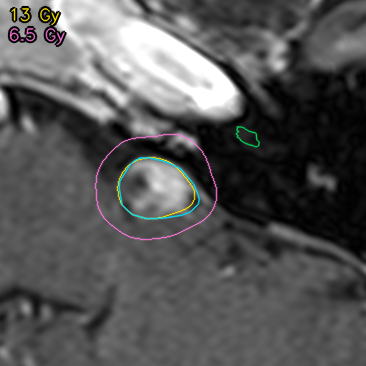
Radiosurgery plan review: outlines and dose lines on magnified axial MRI, field 50 mm wide, radiological orientation. 52-year-old man.
Lower level, T1-weighted with contrast.
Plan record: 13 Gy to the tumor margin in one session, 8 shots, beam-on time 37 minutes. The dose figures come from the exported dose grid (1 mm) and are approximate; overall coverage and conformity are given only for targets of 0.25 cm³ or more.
A left vestibular schwannoma is outlined in cyan. The prescription dose of 13 Gy is drawn in yellow and the 6.5 Gy isodose in pink. Green: the left cochlea. On this slice about 94% of the target is inside the prescription isodose. The cochlea lies outside the 6.5 Gy line on this slice.
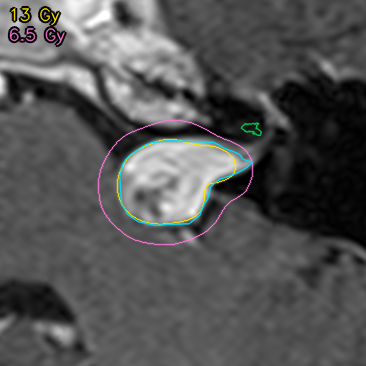
Level of the largest cross-section, T1-weighted with contrast.
On this slice about 94% of the target is inside the prescription isodose. The cochlea lies outside the 6.5 Gy line on this slice.
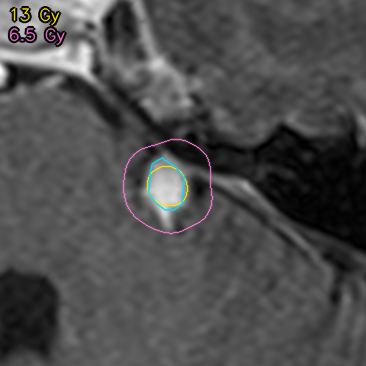
T1-weighted with contrast, upper part of the target.
On this slice about 86% of the target is inside the prescription isodose.
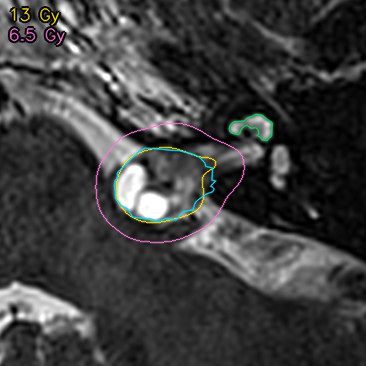
Thin-slice T2-weighted TSE, level of the cochlea.
On this slice about 96% of the target is inside the prescription isodose. The cochlea lies outside the 6.5 Gy line on this slice.
The 13 Gy line is the 51% isodose (maximum about 26 Gy). It encloses 0.97 cm³ and covers about 93% of the 1.0 cm³ target, with selectivity near 0.96, a Paddick index near 0.89 and a gradient index near 2.8.
Over all its slices, the cochlea receives a mean dose of about 2.8 Gy and a maximum of about 4 Gy.